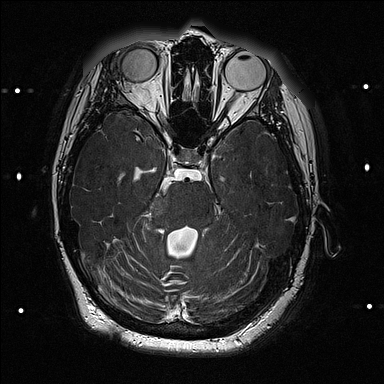
42-year-old female patient. Axial 1.5 T MRI through the skull base and posterior fossa, done to plan Gamma Knife treatment; right side of the patient on the left.
Slice 30 of 40, high-resolution T2-weighted (1.5 mm spacing, numbered from below).
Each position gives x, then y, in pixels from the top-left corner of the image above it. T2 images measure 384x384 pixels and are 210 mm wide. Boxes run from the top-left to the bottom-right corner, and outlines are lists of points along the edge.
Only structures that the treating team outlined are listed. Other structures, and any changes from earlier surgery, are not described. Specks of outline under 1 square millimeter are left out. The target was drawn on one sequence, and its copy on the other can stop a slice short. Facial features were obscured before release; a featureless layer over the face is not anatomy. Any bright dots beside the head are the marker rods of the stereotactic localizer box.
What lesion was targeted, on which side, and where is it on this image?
Acoustic neuroma (vestibular schwannoma) on the right, outline [160,196], [163,200], [162,210], [159,215], [154,215], [150,213], [150,205], [155,196]. It measures 11 x 7.1 mm on this slice (longest diameter and the width at right angles to it). It is darker than the cerebrospinal fluid.
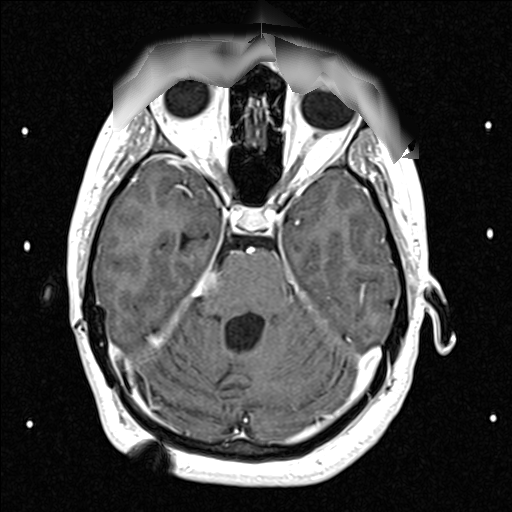
Nearly the same level, contrast-enhanced T1-weighted, slice 47/120.
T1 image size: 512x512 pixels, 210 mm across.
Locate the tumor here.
Tumor: outline [214,272], [218,277], [216,290], [212,297], [206,297], [202,294], [202,283], [205,279], [208,272]. It measures 11 x 6.5 mm on this slice (longest diameter and the width at right angles to it). The lesion enhances.
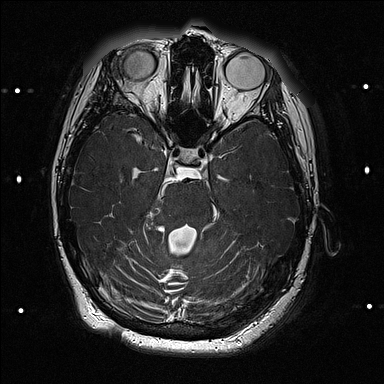
Next slice up, high-resolution T2-weighted (31 of 40).
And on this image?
Tumor: box {"left": 153, "top": 200, "right": 161, "bottom": 214}. It measures 8.3 x 4.2 mm on this slice (longest diameter and the width at right angles to it).
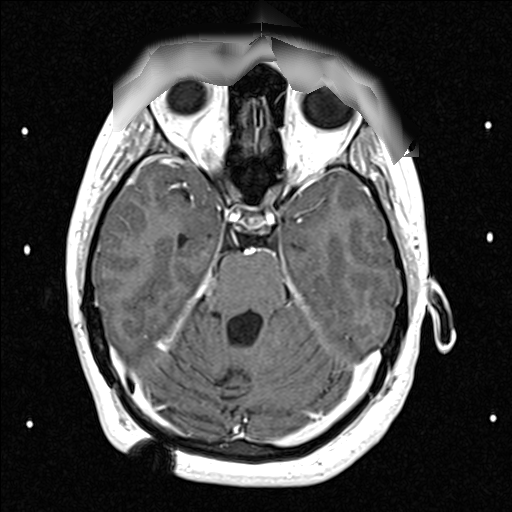
Nearly the same level, contrast-enhanced T1-weighted, slice 48/120.
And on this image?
Tumor: box {"left": 205, "top": 278, "right": 216, "bottom": 296}. It measures 8.1 x 4.1 mm on this slice (longest diameter and the width at right angles to it). The lesion enhances. This is the highest slice with a tumor outline.
These levels pass through the upper part of a right acoustic neuroma (vestibular schwannoma) that spans 26 mm from bottom to top.